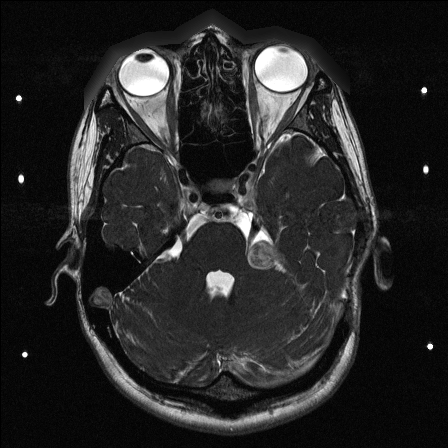
31-year-old female patient. Axial 1.5 T MRI through the skull base and posterior fossa, done to plan Gamma Knife treatment; right side of the patient on the left.
CISS image, slice 31/80 from the bottom; slice spacing 1.5 mm.
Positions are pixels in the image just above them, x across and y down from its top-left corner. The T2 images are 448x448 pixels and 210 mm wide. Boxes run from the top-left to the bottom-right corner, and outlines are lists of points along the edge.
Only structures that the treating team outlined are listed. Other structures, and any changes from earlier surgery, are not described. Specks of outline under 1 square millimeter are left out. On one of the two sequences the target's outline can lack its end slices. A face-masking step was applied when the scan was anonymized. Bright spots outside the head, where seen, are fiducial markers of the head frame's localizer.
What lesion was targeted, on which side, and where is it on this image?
Vestibular schwannoma (acoustic neuroma) on the left, outline [284,259], [281,263], [265,270], [252,267], [249,263], [248,259], [248,253], [251,247], [255,244], [262,241], [267,242], [278,247], [282,253]. Longest in-plane diameter 17 mm, perpendicular width 13 mm. Its signal is lower than that of CSF on this sequence.
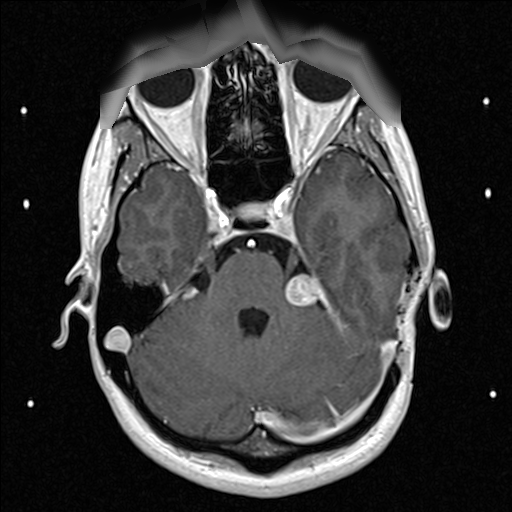
Contrast-enhanced T1-weighted image at about the same level (slice 40 of 120).
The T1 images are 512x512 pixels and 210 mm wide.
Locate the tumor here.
Schwannoma, outline [325,294], [325,297], [323,299], [304,306], [291,304], [285,296], [286,288], [289,281], [293,278], [301,275], [317,280], [320,283]. Longest in-plane diameter 16 mm, perpendicular width 13 mm. It enhances strongly and fairly evenly.
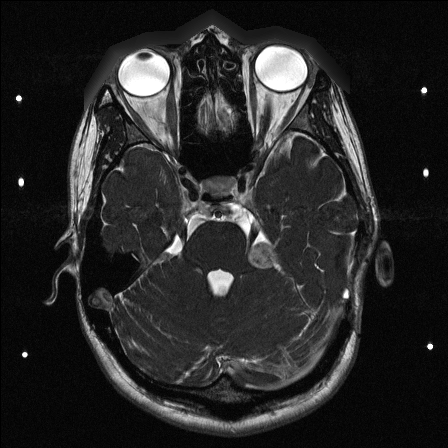
CISS, one slice higher (32/80).
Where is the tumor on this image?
Schwannoma, outline [279,263], [272,267], [264,269], [256,267], [252,264], [250,259], [251,250], [258,244], [260,243], [267,244], [274,249], [276,251], [279,258]. Longest in-plane diameter 14 mm, perpendicular width 12 mm. It is darker than the cerebrospinal fluid.
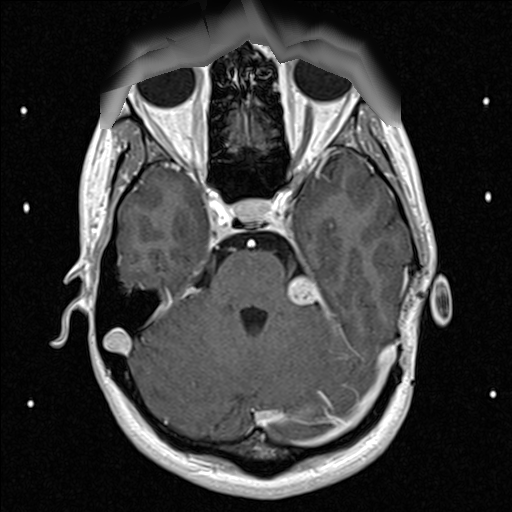
Contrast-enhanced T1-weighted image at about the same level (slice 41 of 120).
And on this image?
Schwannoma, outline [319,293], [317,300], [312,304], [302,305], [297,304], [293,302], [289,297], [288,292], [291,282], [299,277], [305,278], [314,283]. Longest in-plane diameter 13 mm, perpendicular width 11 mm. The lesion enhances.
These levels pass through the upper part of a left vestibular schwannoma (acoustic neuroma) that spans 24 mm from bottom to top.